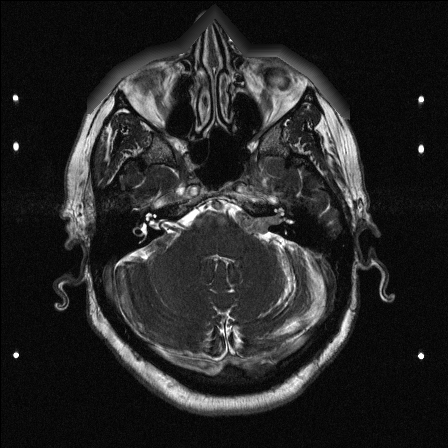
Axial MRI of the head at 1.5 T in a 62-year-old woman, acquired for Gamma Knife radiosurgery planning. The patient's right is on the left of the image.
High-resolution T2-weighted (CISS) image, slice 32/80 from the bottom; slice spacing 1.5 mm.
Findings:
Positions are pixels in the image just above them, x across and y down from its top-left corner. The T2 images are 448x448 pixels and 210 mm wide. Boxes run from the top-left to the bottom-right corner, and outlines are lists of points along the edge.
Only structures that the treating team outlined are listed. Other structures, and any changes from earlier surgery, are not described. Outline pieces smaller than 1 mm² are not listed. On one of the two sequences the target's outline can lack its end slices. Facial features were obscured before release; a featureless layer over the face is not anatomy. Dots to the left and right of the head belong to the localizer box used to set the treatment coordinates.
On the patient's left side there is an acoustic neuroma (vestibular schwannoma): box (x1=235 y1=211 x2=280 y2=233). Longest in-plane diameter 21 mm, perpendicular width 9.7 mm. It is darker than the cerebrospinal fluid.
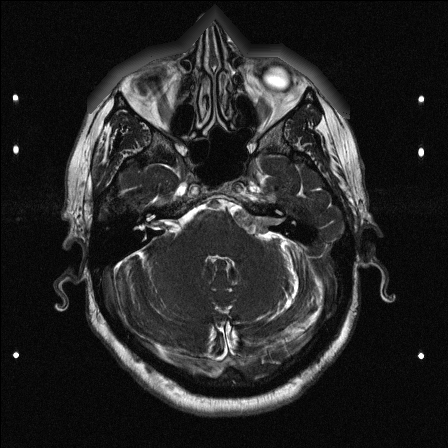
Next slice up, high-resolution T2-weighted (CISS) (33 of 80).
The tumor on this image: box (x1=232 y1=209 x2=280 y2=234). Longest in-plane diameter 22 mm, perpendicular width 11 mm.
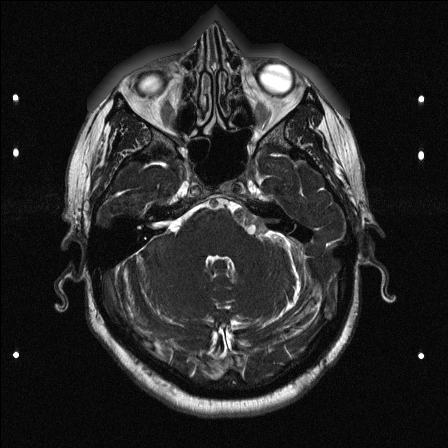
Next slice up, high-resolution T2-weighted (CISS) (34 of 80).
The tumor on this image: outline (232,216), (237,224), (254,235), (265,233), (268,229), (264,224), (271,223), (274,221), (255,217), (251,214), (247,209), (242,207), (235,210). Longest in-plane diameter 20 mm, perpendicular width 12 mm.
IMPRESSION:
These levels pass through the middle part of a left acoustic neuroma (vestibular schwannoma) that spans 15 mm from bottom to top.